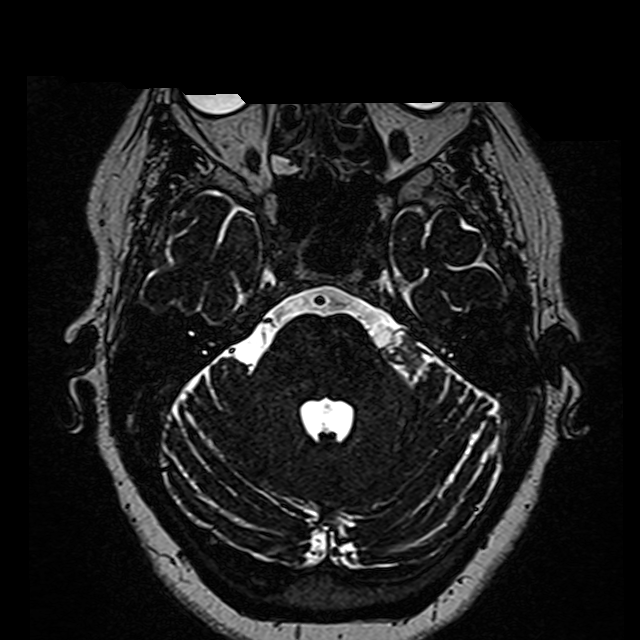
Axial 1.5 T MRI through the temporal bones and posterior fossa of a woman; standard radiological display.
T2-weighted 3D SPACE image, slice 35/60 from the bottom; slice spacing 0.7 mm.
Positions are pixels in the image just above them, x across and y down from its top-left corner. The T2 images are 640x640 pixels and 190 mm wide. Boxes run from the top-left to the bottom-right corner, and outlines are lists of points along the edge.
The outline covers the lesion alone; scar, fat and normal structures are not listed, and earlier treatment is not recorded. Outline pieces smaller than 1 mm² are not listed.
On the patient's left side there is an acoustic neuroma (vestibular schwannoma): box x1=372, y1=325, x2=423, y2=378. Longest in-plane diameter 18 mm, perpendicular width 12 mm.
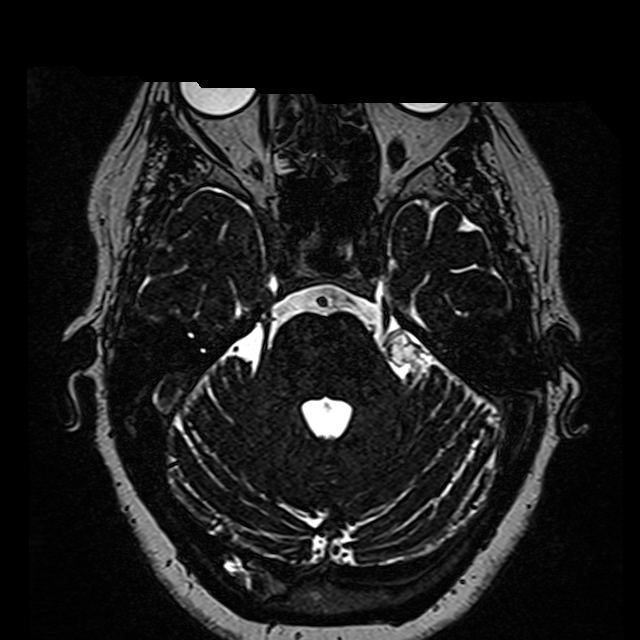
Slice 37 of 60.
Schwannoma, box x1=386, y1=329, x2=423, y2=366. Longest in-plane diameter 12 mm, perpendicular width 11 mm.
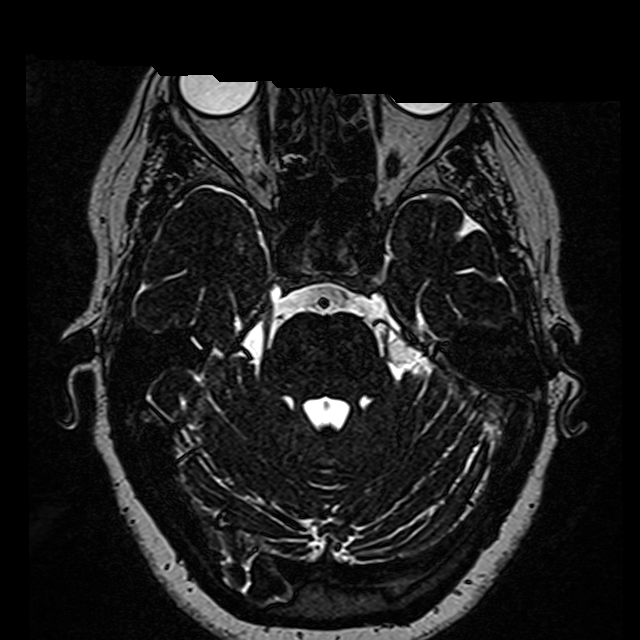
Slice 39 of 60.
Schwannoma, box x1=387, y1=332, x2=418, y2=368. Longest in-plane diameter 12 mm, perpendicular width 8.6 mm.
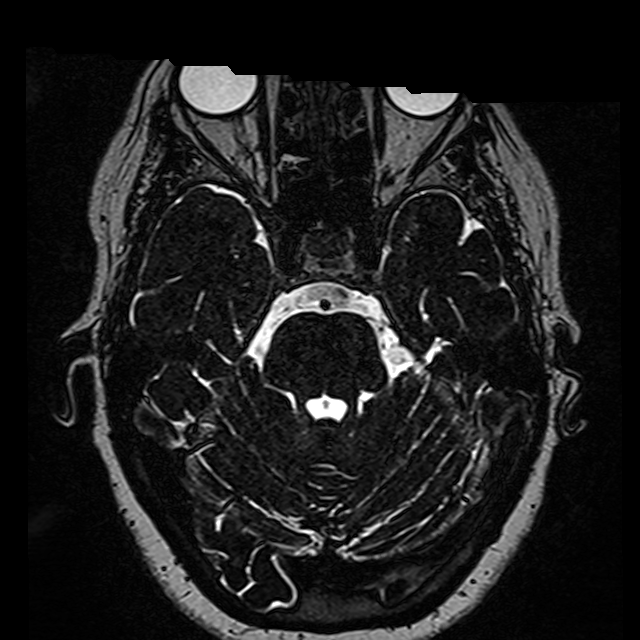
Slice 41 of 60.
Schwannoma, box x1=391, y1=346, x2=408, y2=363. Longest in-plane diameter 6.5 mm, perpendicular width 5 mm.
These levels pass through the upper part of a left acoustic neuroma (vestibular schwannoma) that spans 15 mm from bottom to top.